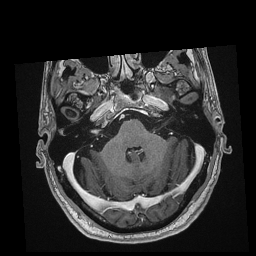
Axial 1.5 T MRI through the temporal bones and posterior fossa of a male patient; standard radiological display.
Post-gadolinium T1-weighted image, slice 24/96 from the bottom; slice spacing 1.5 mm.
FINDINGS:
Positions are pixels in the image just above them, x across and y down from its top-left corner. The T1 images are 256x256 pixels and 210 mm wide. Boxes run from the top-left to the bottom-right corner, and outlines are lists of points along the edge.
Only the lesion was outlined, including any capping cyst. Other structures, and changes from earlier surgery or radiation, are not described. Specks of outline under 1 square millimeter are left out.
Right vestibular schwannoma (acoustic neuroma): box left=91, top=129, right=101, bottom=134. Longest in-plane diameter 8.4 mm, perpendicular width 5 mm. The lesion enhances. This slice clips the lower edge of the tumor.
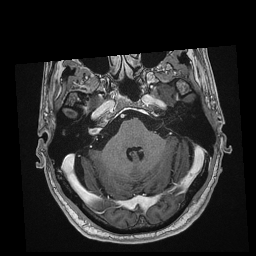
1.5 mm higher: slice 25/96.
Tumor: box left=88, top=128, right=103, bottom=135. Longest in-plane diameter 13 mm, perpendicular width 7.6 mm.
Impression:
Right vestibular schwannoma (acoustic neuroma), 13 x 7.6 mm at its widest on T1, 7.5 mm craniocaudally; volume 0.34 cm³.